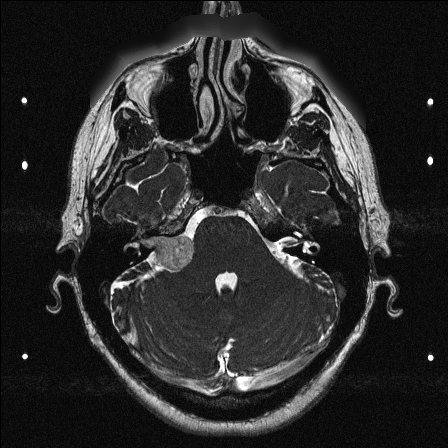
Axial MRI of the head at 1.5 T in a 51-year-old woman, acquired for Gamma Knife radiosurgery planning. The patient's right is on the left of the image.
Slice 38 of 80, heavily T2-weighted 3D CISS (1 mm spacing, numbered from below).
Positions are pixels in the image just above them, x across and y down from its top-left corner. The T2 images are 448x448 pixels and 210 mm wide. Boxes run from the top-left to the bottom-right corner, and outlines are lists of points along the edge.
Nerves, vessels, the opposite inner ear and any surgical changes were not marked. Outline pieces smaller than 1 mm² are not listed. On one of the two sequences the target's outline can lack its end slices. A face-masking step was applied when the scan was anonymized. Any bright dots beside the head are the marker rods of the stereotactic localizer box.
On the patient's right side there is a vestibular schwannoma: box left=143, top=235, right=194, bottom=271. Longest in-plane diameter 24 mm, perpendicular width 17 mm. Its signal is lower than that of CSF on this sequence.
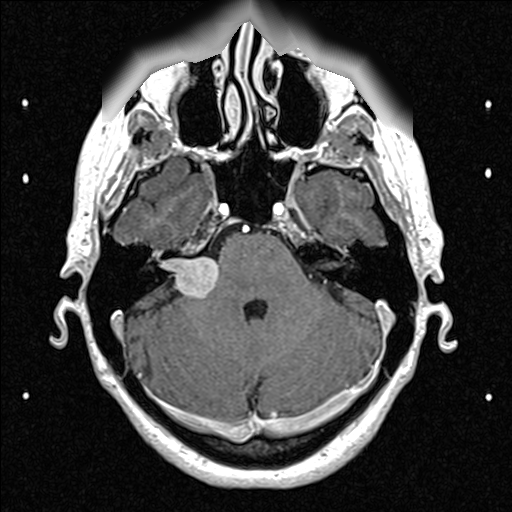
T1-weighted with contrast image at about the same level (slice 47 of 160).
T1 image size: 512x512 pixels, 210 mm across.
The tumor on this image: box left=160, top=257, right=219, bottom=298. Longest in-plane diameter 24 mm, perpendicular width 17 mm. Enhancement is strong and mostly uniform.
The tumor is at its widest on T1 slice 47: 24 x 17 mm. Over all slices it is 19 mm tall, with a volume of 3.2 cm³.